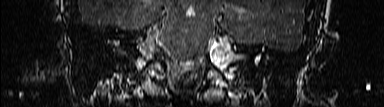
Coronal reformats of a 1.5 T MRI of the head in a 56-year-old female patient, acquired in the axial plane for Gamma Knife radiosurgery planning. The head is up and the patient's right is on the left of the image.
Coronal view 1/3 (anterior first), T2-weighted 3D turbo spin-echo.
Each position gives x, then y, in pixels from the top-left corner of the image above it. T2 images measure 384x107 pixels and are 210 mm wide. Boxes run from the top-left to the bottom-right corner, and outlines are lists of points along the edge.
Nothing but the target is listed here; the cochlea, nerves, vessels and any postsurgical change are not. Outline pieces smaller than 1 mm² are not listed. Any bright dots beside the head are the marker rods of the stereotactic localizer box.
On the patient's left side there is an acoustic neuroma (vestibular schwannoma): box x1=211, y1=41, x2=242, y2=66. It measures 17 mm from side to side and 14 mm from top to bottom in this plane.
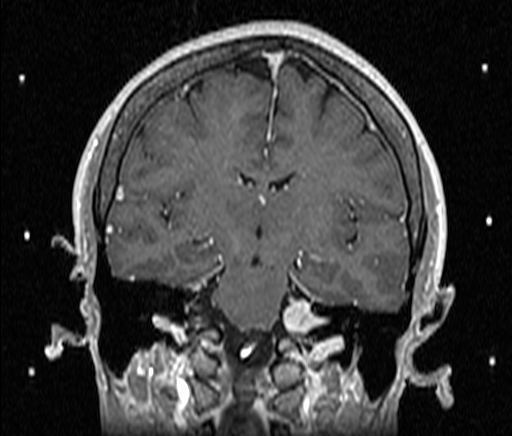
The same plane, post-gadolinium T1-weighted.
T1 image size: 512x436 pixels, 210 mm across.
Tumor: box x1=283, y1=299, x2=325, y2=332. It measures 17 mm from side to side and 14 mm from top to bottom in this plane. It enhances strongly and fairly evenly.
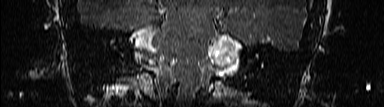
Coronal view 2/3 (anterior first), T2-weighted 3D turbo spin-echo.
Tumor: box x1=209, y1=38, x2=238, y2=68. It measures 16 mm from side to side and 16 mm from top to bottom in this plane.
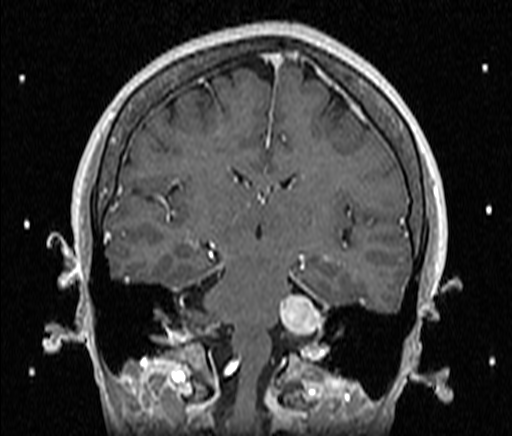
The same plane, post-gadolinium T1-weighted.
Tumor: box x1=280, y1=295, x2=320, y2=335. It measures 16 mm from side to side and 16 mm from top to bottom in this plane.
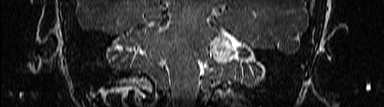
Coronal view 3/3 (anterior first), T2-weighted 3D turbo spin-echo.
Tumor: box x1=209, y1=38, x2=235, y2=64. It measures 14 mm from side to side and 14 mm from top to bottom in this plane.
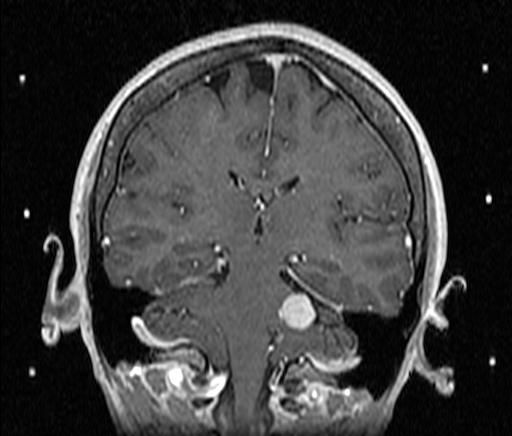
The same plane, post-gadolinium T1-weighted.
Tumor: box x1=281, y1=295, x2=316, y2=330. It measures 14 mm from side to side and 14 mm from top to bottom in this plane. It enhances strongly and fairly evenly.
Overall extent on T1: 24 mm transverse, 19 mm anteroposterior, 16 mm craniocaudal. Volume 2.6 cm³.